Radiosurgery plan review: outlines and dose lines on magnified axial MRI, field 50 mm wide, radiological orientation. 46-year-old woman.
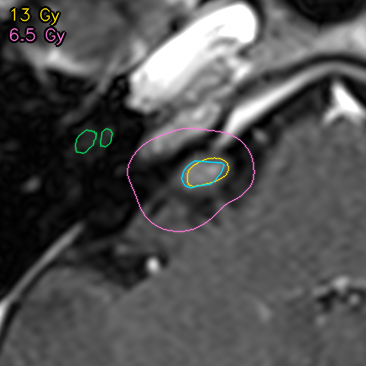
T1-weighted with contrast, lower part of the target.
FINDINGS:
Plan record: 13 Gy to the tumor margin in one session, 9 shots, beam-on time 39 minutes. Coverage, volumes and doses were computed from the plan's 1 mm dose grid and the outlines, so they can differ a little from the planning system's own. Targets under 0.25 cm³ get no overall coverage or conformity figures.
The cyan line is the outline of the target, a right acoustic neuroma (vestibular schwannoma). The yellow line is the prescription isodose, 13 Gy, and the pink line is half of it, 6.5 Gy. Green: the right cochlea. The prescription line covers about 84% of the target on this slice. The cochlea lies outside the 6.5 Gy line on this slice.
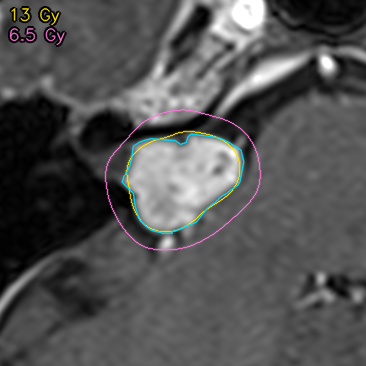
T1-weighted with contrast, largest cross-section of the target.
On this slice about 96% of the target is inside the prescription isodose.
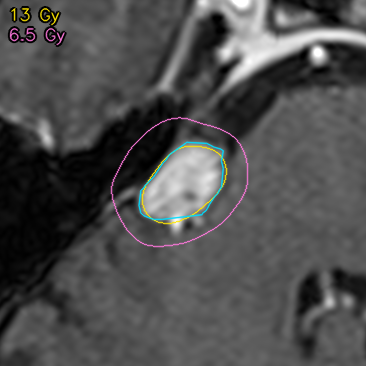
Upper level, T1-weighted with contrast.
On this slice about 94% of the target is inside the prescription isodose.
IMPRESSION:
The 13 Gy line is the 51% isodose (maximum about 26 Gy). It encloses 1.3 cm³ and covers about 95% of the 1.2 cm³ target, with selectivity near 0.89, a Paddick index near 0.85 and a gradient index near 2.6.